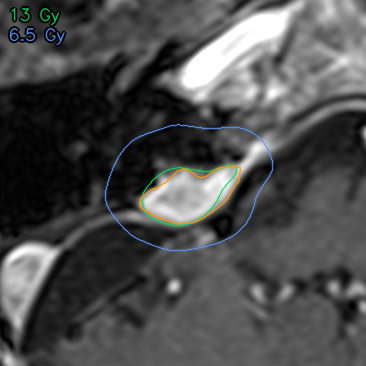
Gamma Knife treatment plan for a 67-year-old female patient, shown on enlarged axial MRI (50 mm across). The patient's right is on the left of the image.
Lower level, T1-weighted with contrast.
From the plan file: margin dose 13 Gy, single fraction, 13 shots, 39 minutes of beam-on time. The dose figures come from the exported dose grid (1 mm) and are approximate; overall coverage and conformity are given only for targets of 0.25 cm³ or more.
The orange line is the outline of the target, a right vestibular schwannoma (acoustic neuroma). The green line is the prescription isodose, 13 Gy, and the blue line is half of it, 6.5 Gy. On this slice about 90% of the target is inside the prescription isodose.
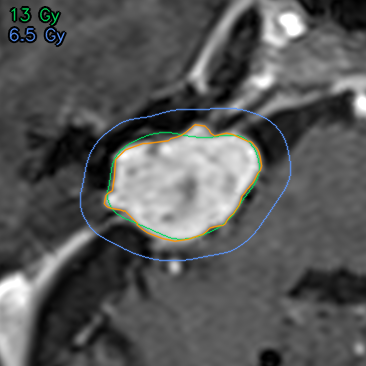
T1-weighted with contrast, largest cross-section of the target.
On this slice about 96% of the target is inside the prescription isodose.
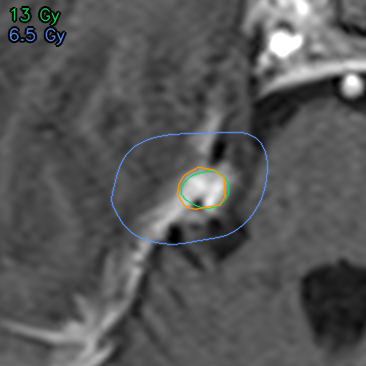
T1-weighted with contrast, upper part of the target.
The prescription line covers about 82% of the target on this slice.
The 13 Gy line is the 50% isodose (maximum about 26 Gy). It encloses 2.2 cm³ and covers about 95% of the 2.1 cm³ target, with selectivity near 0.91, a Paddick index near 0.86 and a gradient index near 2.8.